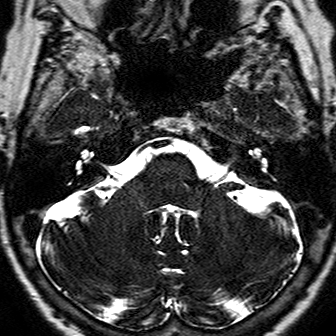
Axial 1.5 T MRI through the temporal bones and posterior fossa of a female patient; standard radiological display.
T2-weighted 3D DRIVE, slice 19 of 40 (counted upward, 0.7 mm apart).
FINDINGS:
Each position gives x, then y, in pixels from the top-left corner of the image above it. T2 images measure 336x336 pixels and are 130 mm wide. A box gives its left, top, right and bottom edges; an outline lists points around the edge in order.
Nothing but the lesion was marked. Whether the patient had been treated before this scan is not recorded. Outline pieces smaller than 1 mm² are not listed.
Left vestibular schwannoma: box [239, 160, 248, 167]. On this slice it is 3.9 mm along its longest axis and 2.6 mm across. The tumor's outline begins on this slice and continues upward.
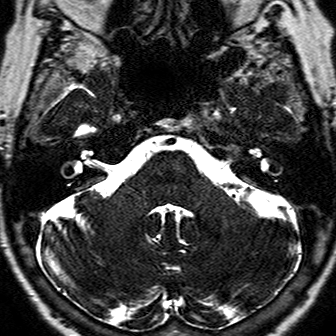
Slice 21 of 40.
Tumor: outline (253, 157), (252, 156), (246, 156), (246, 157), (242, 157), (239, 160), (235, 160), (234, 162), (232, 162), (230, 164), (231, 171), (236, 172), (237, 170), (240, 170), (245, 165), (250, 163), (250, 161), (253, 159). On this slice it is 10 mm along its longest axis and 4.2 mm across.
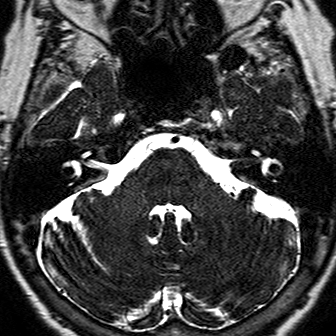
Slice 23 of 40.
Tumor: box [229, 160, 254, 169]. On this slice it is 9.9 mm along its longest axis and 3.4 mm across.
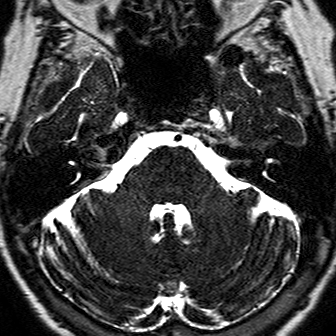
Slice 25 of 40.
Tumor: box [228, 162, 250, 169]. On this slice it is 8.7 mm along its longest axis and 3.1 mm across.
IMPRESSION:
Largest axial size 10 x 4.2 mm, craniocaudal extent 5.6 mm, volume 0.10 cm³ (from the T2 outlines on all slices).